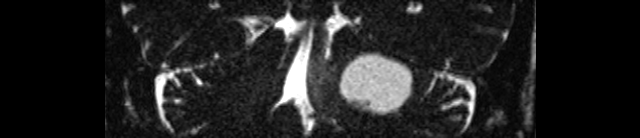
Coronal MRI of the internal auditory canals at 1.5 T in a man, from routine clinical care. The patient's right is on the left of the image. These are multiplanar reformats.
High-resolution T2-weighted (SPACE), slice 81 of 100 (counted from the front, 0.4 mm apart).
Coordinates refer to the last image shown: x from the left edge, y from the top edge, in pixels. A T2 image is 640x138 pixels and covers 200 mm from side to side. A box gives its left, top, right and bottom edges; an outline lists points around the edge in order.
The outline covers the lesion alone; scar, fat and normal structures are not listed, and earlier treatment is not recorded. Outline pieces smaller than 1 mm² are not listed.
Left vestibular schwannoma: box left=336, top=50, right=416, bottom=116. It measures 25 x 21 mm on this slice (longest diameter and the width at right angles to it). Compared with the bright fluid it appears gray.
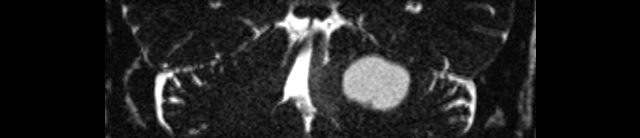
Slice 84 of 100.
Tumor: box left=338, top=52, right=413, bottom=113. It measures 24 x 20 mm on this slice (longest diameter and the width at right angles to it). Compared with the bright fluid it appears gray.
These levels pass through the back part of a left vestibular schwannoma that spans 34 mm from front to back.